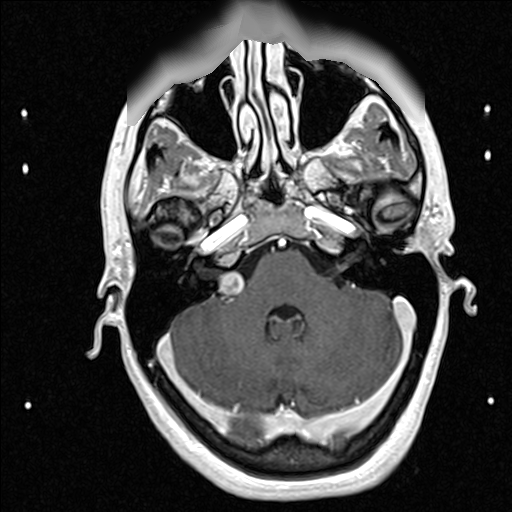
Stereotactic planning MRI (1.5 T), axial, 44-year-old woman. Standard radiological display.
Contrast-enhanced T1-weighted 3D gradient-echo, slice 38 of 120 (counted upward, 1.5 mm apart).
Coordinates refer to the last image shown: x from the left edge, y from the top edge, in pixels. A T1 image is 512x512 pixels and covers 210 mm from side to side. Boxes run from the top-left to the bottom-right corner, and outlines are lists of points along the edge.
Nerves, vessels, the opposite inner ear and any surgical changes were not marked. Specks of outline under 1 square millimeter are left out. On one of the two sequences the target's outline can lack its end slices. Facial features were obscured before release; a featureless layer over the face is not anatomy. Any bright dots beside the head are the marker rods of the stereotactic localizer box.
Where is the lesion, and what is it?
On the patient's right side there is a vestibular schwannoma: outline (222, 292), (220, 286), (221, 276), (233, 272), (236, 272), (241, 276), (244, 283), (243, 288), (241, 292), (238, 294), (228, 295). Longest in-plane diameter 11 mm, perpendicular width 10 mm. It enhances and is brighter than brain.
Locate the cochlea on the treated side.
Cochlea on the right, 2 parts, box [193, 261, 199, 270]; box [201, 261, 205, 265].
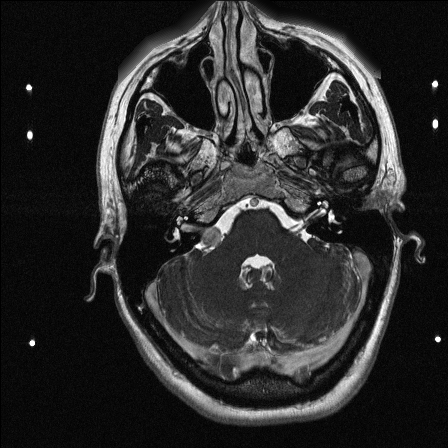
The matching high-resolution T2-weighted (CISS) slice (33 of 80).
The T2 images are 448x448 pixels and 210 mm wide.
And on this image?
Schwannoma, outline (221, 235), (221, 241), (216, 246), (207, 246), (203, 243), (202, 241), (203, 230), (210, 227), (215, 227), (218, 229). Longest in-plane diameter 9.6 mm, perpendicular width 9.5 mm. Its signal is lower than that of CSF on this sequence.
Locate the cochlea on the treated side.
Cochlea on the right, 2 parts, box [177, 216, 182, 225]; box [184, 216, 188, 220].
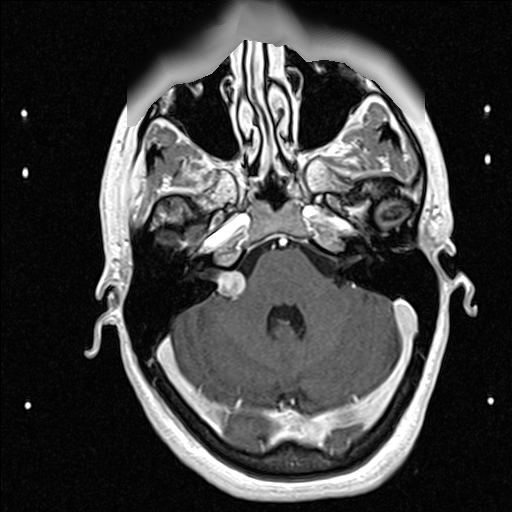
Slice 39 of 120, contrast-enhanced T1-weighted 3D gradient-echo.
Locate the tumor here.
Schwannoma, outline (241, 273), (244, 278), (246, 283), (245, 287), (242, 292), (238, 295), (229, 296), (222, 294), (218, 288), (217, 282), (221, 273), (233, 271). Longest in-plane diameter 12 mm, perpendicular width 11 mm.
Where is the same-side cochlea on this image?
Cochlea on the right, box [194, 262, 203, 269].
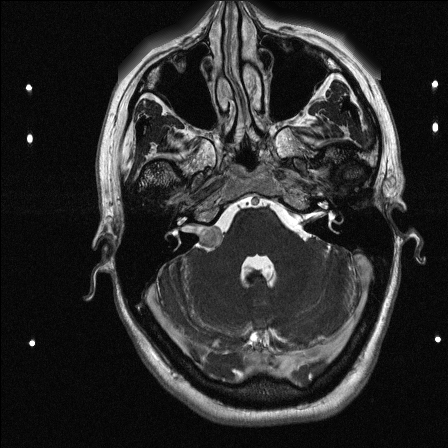
The matching high-resolution T2-weighted (CISS) slice (34 of 80).
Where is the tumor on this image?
Schwannoma, outline (222, 240), (220, 244), (216, 247), (205, 247), (200, 242), (199, 232), (202, 228), (205, 227), (217, 227), (222, 232), (223, 236). Longest in-plane diameter 12 mm, perpendicular width 11 mm.
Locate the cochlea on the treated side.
Cochlea on the right, box [177, 217, 187, 225].
These levels pass through the middle part of the tumor, which is 10 mm tall in all.
The shortest distance from the tumor to the cochlea, over all slices, is 7.6 mm.